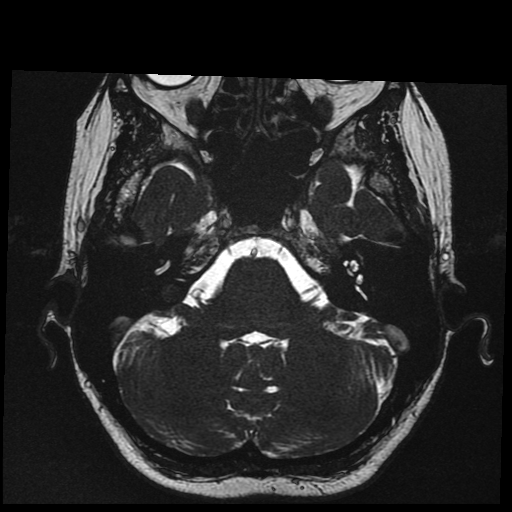
Routine clinical MRI of the inner ear region (axial, 1.5 T), female patient; right side of the patient on the left.
FIESTA, slice 27 of 72 (counted upward, 0.5 mm apart).
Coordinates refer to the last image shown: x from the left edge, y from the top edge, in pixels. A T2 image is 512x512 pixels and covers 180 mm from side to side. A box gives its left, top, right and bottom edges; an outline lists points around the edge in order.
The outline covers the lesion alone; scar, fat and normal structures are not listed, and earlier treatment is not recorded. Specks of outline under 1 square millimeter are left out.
There is a right-sided vestibular schwannoma (acoustic neuroma), 2 parts, box x1=197, y1=281, x2=206, y2=289; box x1=196, y1=292, x2=202, y2=298.
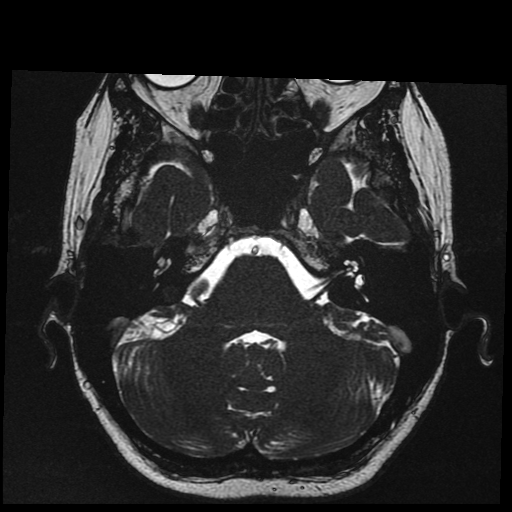
1 mm higher: slice 29/72.
Schwannoma, box x1=192, y1=281, x2=207, y2=296. It measures 7.2 x 4 mm on this slice (longest diameter and the width at right angles to it).
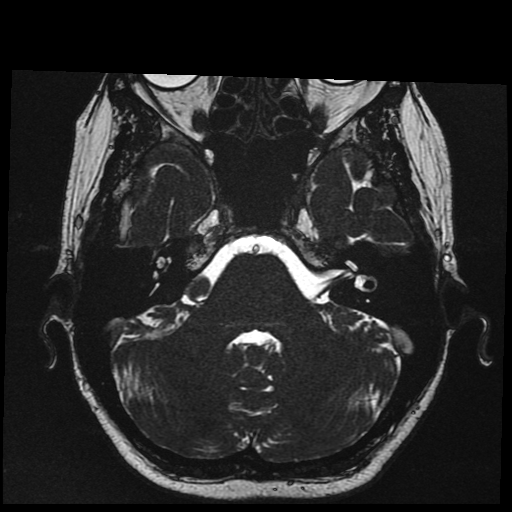
1 mm higher: slice 31/72.
Schwannoma, box x1=190, y1=278, x2=210, y2=298. It measures 9.6 x 6.9 mm on this slice (longest diameter and the width at right angles to it). Its signal is lower than that of CSF on this sequence.
These levels pass through the lower part of the tumor, which is 13 mm tall in all.